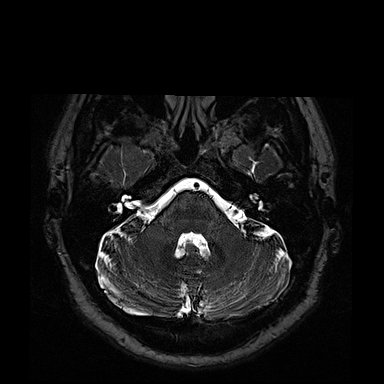
Routine MRI of the internal auditory meatuses and cerebellopontine angles, axial plane, 3 T, male patient. The patient's left is on the viewer's right.
Slice 26 of 56, T2-weighted 3D SPACE (0.6 mm spacing, numbered from below).
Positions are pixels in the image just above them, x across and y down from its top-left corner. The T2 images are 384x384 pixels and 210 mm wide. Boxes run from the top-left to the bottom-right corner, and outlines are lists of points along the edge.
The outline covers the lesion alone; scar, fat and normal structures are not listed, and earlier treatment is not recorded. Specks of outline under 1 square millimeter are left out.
On the patient's left side there is a vestibular schwannoma: box {"left": 244, "top": 200, "right": 251, "bottom": 207}. It measures 4.6 x 4 mm on this slice (longest diameter and the width at right angles to it). This is the lowest slice with a tumor outline.
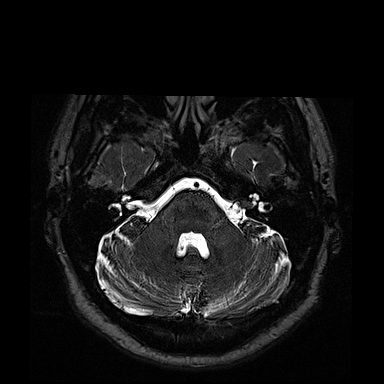
Slice 28 of 56.
The tumor on this image: box {"left": 241, "top": 200, "right": 252, "bottom": 208}. It measures 6.8 x 5.8 mm on this slice (longest diameter and the width at right angles to it). Compared with the bright fluid it appears gray.
These levels pass through the lower part of the tumor, which is 7.1 mm tall in all.